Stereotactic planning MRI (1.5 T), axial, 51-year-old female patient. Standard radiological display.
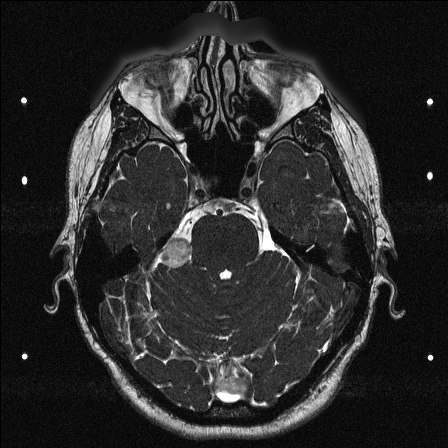
Heavily T2-weighted 3D CISS, slice 45 of 80 (counted upward, 1 mm apart).
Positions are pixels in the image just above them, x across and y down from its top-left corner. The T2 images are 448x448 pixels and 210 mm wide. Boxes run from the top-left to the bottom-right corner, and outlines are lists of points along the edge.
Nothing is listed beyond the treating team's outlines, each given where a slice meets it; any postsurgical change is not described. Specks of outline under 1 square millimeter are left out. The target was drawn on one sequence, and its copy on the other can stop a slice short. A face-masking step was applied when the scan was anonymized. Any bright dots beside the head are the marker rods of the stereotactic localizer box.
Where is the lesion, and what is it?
On the patient's right side there is a vestibular schwannoma (acoustic neuroma): box [162, 238, 190, 268]. Longest in-plane diameter 15 mm, perpendicular width 12 mm. Compared with the bright fluid it appears gray.
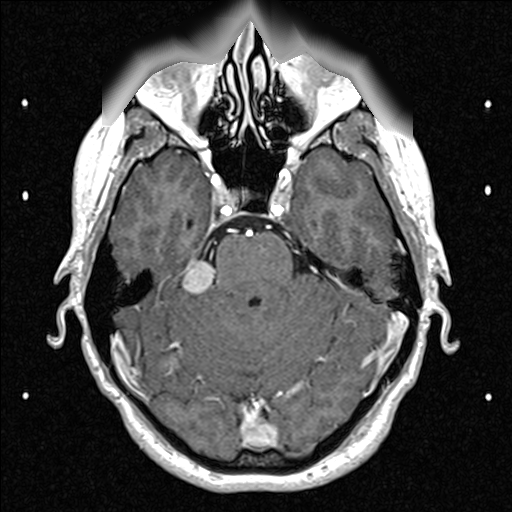
Nearly the same level, contrast-enhanced T1-weighted, slice 54/160.
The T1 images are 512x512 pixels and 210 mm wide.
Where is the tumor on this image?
Tumor: box [182, 261, 214, 294]. Longest in-plane diameter 14 mm, perpendicular width 12 mm. It enhances strongly and fairly evenly.
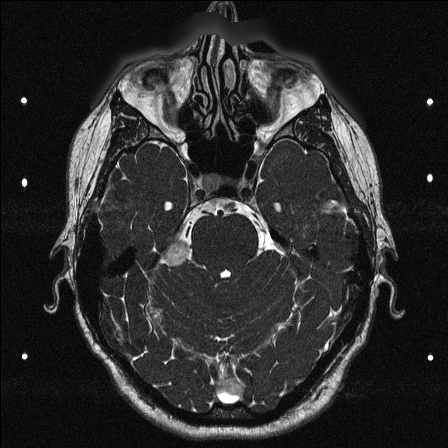
Slice 46 of 80, heavily T2-weighted 3D CISS.
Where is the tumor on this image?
Tumor: box [163, 240, 188, 266]. Longest in-plane diameter 13 mm, perpendicular width 11 mm. Compared with the bright fluid it appears gray.
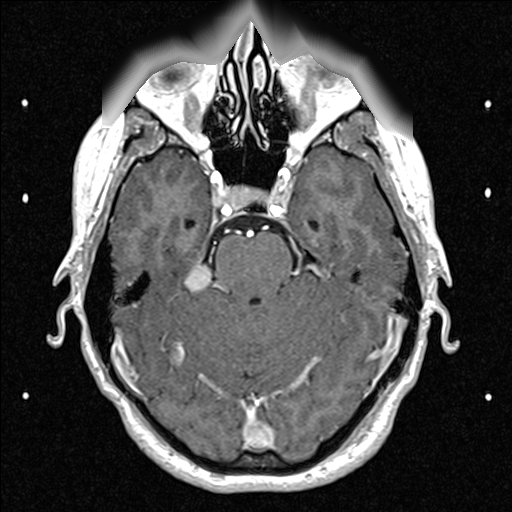
Nearly the same level, contrast-enhanced T1-weighted, slice 55/160.
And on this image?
Tumor: box [184, 264, 211, 292]. Longest in-plane diameter 12 mm, perpendicular width 9.5 mm. The lesion enhances fairly homogeneously.
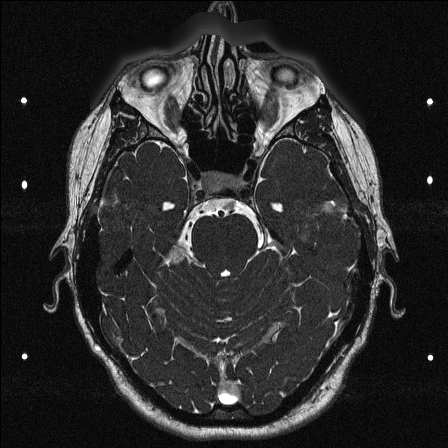
Slice 47 of 80, heavily T2-weighted 3D CISS.
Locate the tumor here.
Tumor: box [166, 245, 185, 264]. Longest in-plane diameter 9.9 mm, perpendicular width 7.7 mm. It is darker than the cerebrospinal fluid.
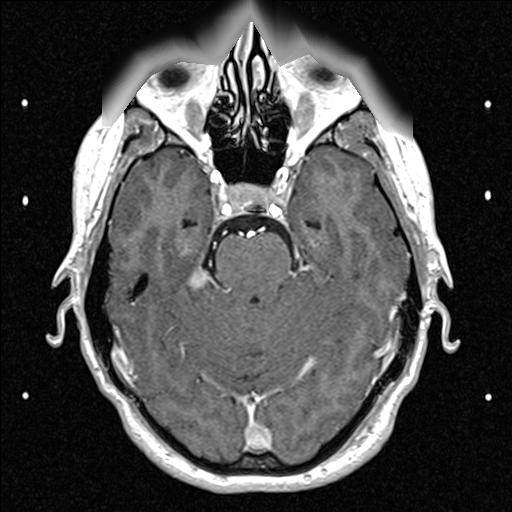
Nearly the same level, contrast-enhanced T1-weighted, slice 56/160.
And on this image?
Tumor: box [189, 271, 207, 290]. Longest in-plane diameter 8.2 mm, perpendicular width 7.4 mm. It enhances and is brighter than brain. This slice clips the upper edge of the tumor.
These levels pass through the upper part of a right vestibular schwannoma (acoustic neuroma) that spans 19 mm from bottom to top.